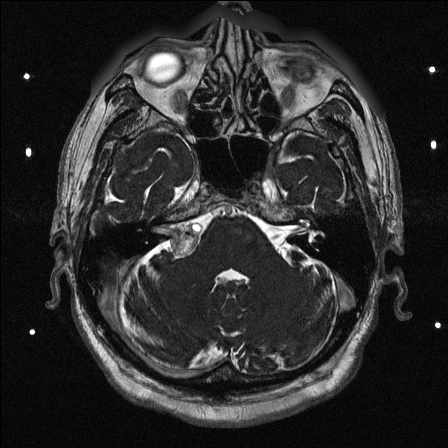
Stereotactic planning MRI (1.5 T), axial, 73-year-old male patient. Standard radiological display.
CISS image, slice 27/80 from the bottom; slice spacing 1.5 mm.
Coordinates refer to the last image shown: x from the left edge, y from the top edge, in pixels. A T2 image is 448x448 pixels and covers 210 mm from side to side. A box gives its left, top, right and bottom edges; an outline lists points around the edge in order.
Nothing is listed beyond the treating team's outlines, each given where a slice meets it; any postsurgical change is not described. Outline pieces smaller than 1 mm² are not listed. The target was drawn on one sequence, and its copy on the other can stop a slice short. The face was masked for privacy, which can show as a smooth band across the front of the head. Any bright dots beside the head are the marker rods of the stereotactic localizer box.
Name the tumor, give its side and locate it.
Vestibular schwannoma on the right, outline [201,225], [202,232], [198,245], [192,252], [184,258], [175,256], [171,246], [167,232], [168,226], [190,222], [198,223]. Longest in-plane diameter 19 mm, perpendicular width 16 mm.
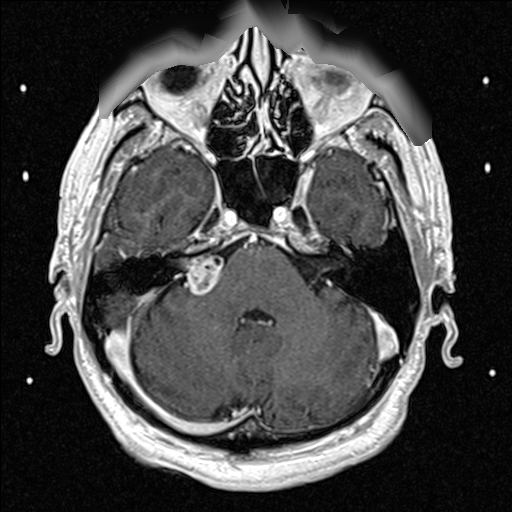
Nearly the same level, post-gadolinium T1-weighted, slice 38/120.
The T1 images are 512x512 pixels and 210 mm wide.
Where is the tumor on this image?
Schwannoma, outline [192,294], [190,290], [184,265], [187,260], [209,254], [222,258], [223,267], [217,284], [210,291], [203,296]. Longest in-plane diameter 19 mm, perpendicular width 16 mm. The enhancement is patchy, and part of the lesion stays darker.
This level passes through the middle part of a right vestibular schwannoma that spans 20 mm from bottom to top.